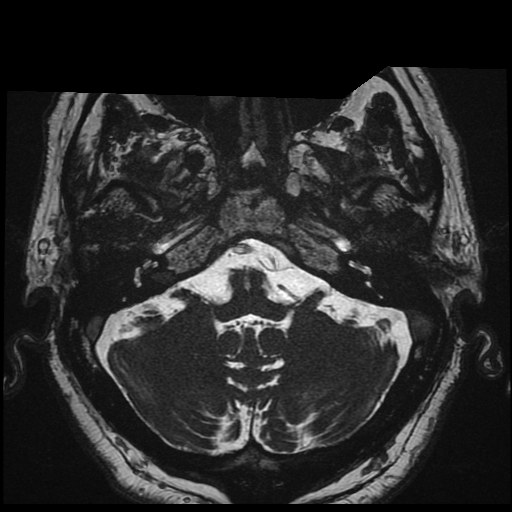
Axial MRI of the internal auditory canals at 1.5 T in a man, from routine clinical care. The patient's right is on the left of the image.
Slice 21 of 64, heavily T2-weighted 3D FIESTA (0.5 mm spacing, numbered from below).
FINDINGS:
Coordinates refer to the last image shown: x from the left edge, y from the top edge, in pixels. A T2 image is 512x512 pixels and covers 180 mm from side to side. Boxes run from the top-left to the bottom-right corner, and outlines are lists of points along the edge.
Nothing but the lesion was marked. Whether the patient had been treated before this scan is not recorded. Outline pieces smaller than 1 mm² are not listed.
Right vestibular schwannoma (acoustic neuroma): outline (148, 268), (147, 276), (153, 279), (156, 283), (167, 288), (175, 286), (177, 279), (173, 274), (168, 272), (160, 272), (159, 270), (154, 270), (153, 268). It measures 11 x 5.9 mm on this slice (longest diameter and the width at right angles to it). Compared with the bright fluid it appears gray.
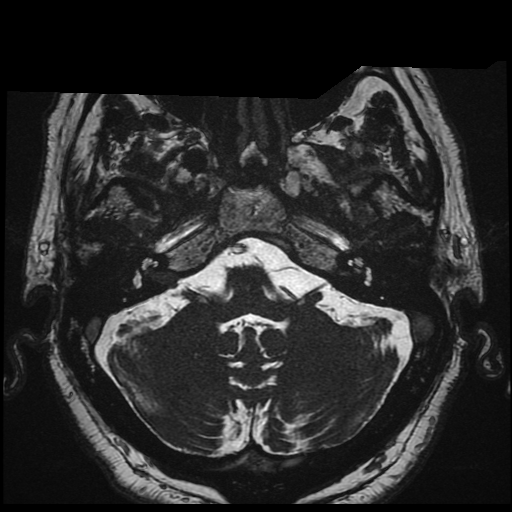
Slice 23 of 64.
The tumor on this image: outline (144, 270), (144, 275), (152, 279), (155, 283), (160, 284), (163, 287), (166, 287), (167, 289), (176, 289), (178, 287), (179, 275), (177, 275), (175, 272), (172, 272), (171, 270), (155, 270), (151, 268), (146, 268). It measures 13 x 6.5 mm on this slice (longest diameter and the width at right angles to it). Its signal is lower than that of CSF on this sequence.
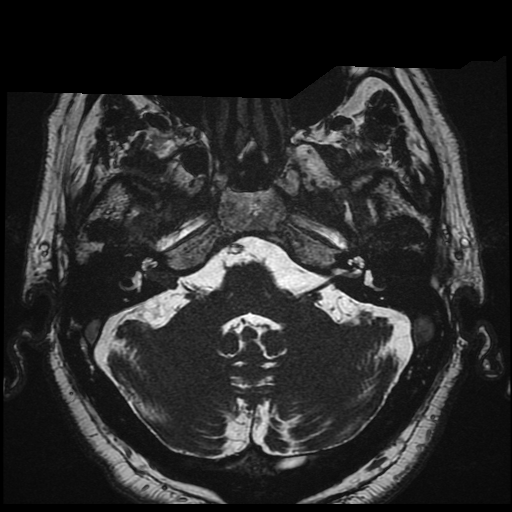
Slice 25 of 64.
The tumor on this image: outline (148, 270), (149, 281), (155, 281), (168, 290), (176, 289), (178, 287), (178, 277), (175, 274), (167, 272), (166, 270), (157, 270), (157, 269). It measures 12 x 6.6 mm on this slice (longest diameter and the width at right angles to it).
Summary:
The tumor is at its widest on slice 23: 13 x 6.5 mm. Over all slices it is 9 mm tall, with a volume of 0.36 cm³.